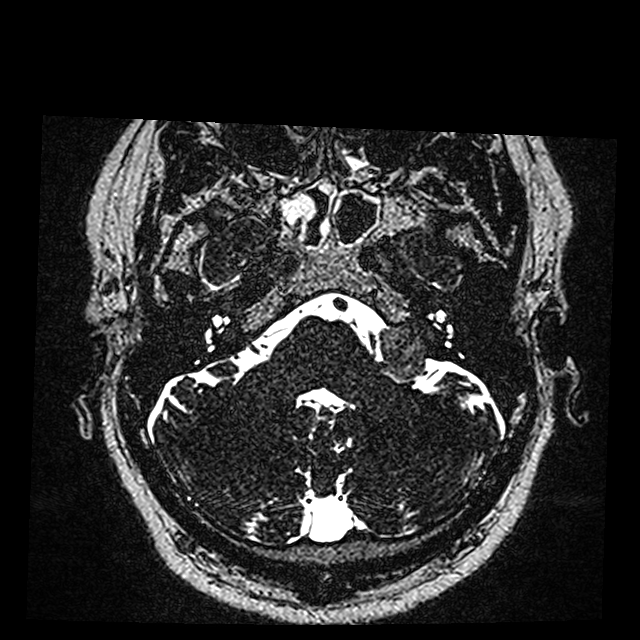
Axial MRI of the internal auditory canals at 1.5 T in a male patient, from routine clinical care. The patient's right is on the left of the image.
T2-weighted 3D SPACE image, slice 32/72 from the bottom; slice spacing 0.6 mm.
Findings:
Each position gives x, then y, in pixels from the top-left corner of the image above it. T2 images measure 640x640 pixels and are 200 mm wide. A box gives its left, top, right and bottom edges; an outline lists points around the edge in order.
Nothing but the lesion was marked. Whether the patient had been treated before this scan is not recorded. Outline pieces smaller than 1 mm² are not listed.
Vestibular schwannoma on the left, box {"left": 381, "top": 319, "right": 441, "bottom": 379}. It measures 20 x 18 mm on this slice (longest diameter and the width at right angles to it). Its signal is lower than that of CSF on this sequence.
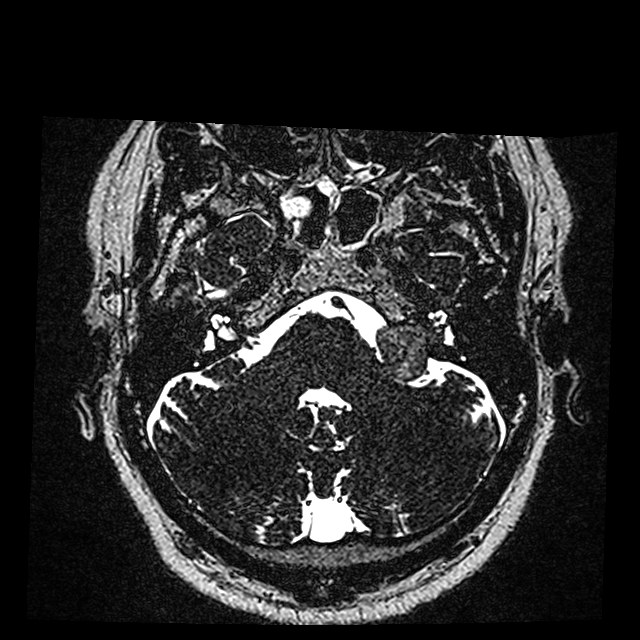
Slice 34 of 72.
Schwannoma, box {"left": 377, "top": 324, "right": 443, "bottom": 381}. It measures 21 x 20 mm on this slice (longest diameter and the width at right angles to it). Its signal is lower than that of CSF on this sequence.
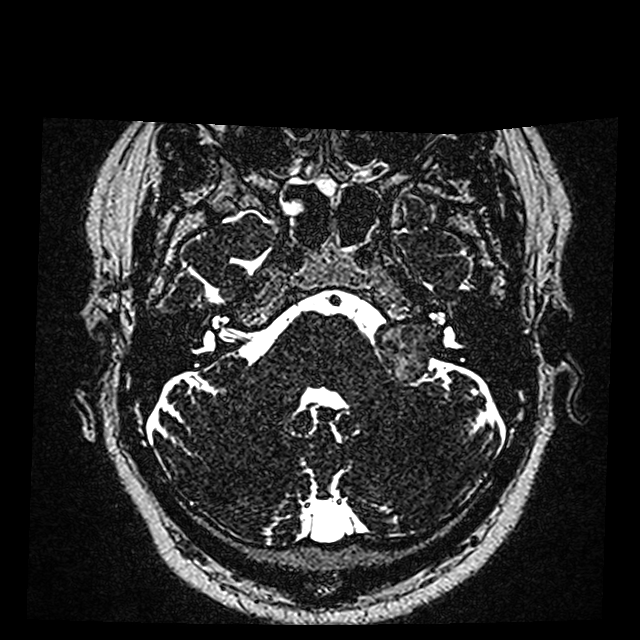
Slice 36 of 72.
Schwannoma, box {"left": 375, "top": 322, "right": 443, "bottom": 384}. It measures 22 x 21 mm on this slice (longest diameter and the width at right angles to it).
IMPRESSION:
These levels pass through the lower part of the tumor, which is 19 mm tall in all.